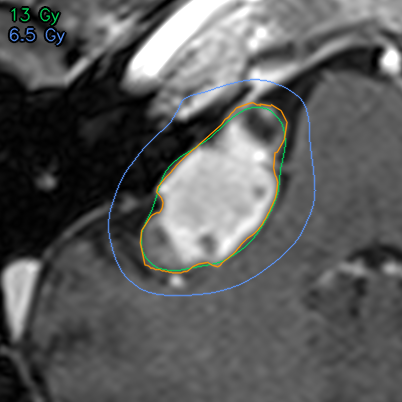
Close-up axial MR images (55 mm field) with the lines of a single-session Gamma Knife plan; 68-year-old female patient, patient's left on the viewer's right.
Lower level, contrast-enhanced T1-weighted 3D gradient-echo.
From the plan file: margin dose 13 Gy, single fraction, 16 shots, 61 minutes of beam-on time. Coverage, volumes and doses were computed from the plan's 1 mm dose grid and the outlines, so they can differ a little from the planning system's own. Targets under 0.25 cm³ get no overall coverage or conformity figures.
Orange: the target, a right vestibular schwannoma. Green: the 13 Gy prescription isodose line. Blue: the 6.5 Gy line, half the prescription. On this slice about 97% of the target is inside the prescription isodose.
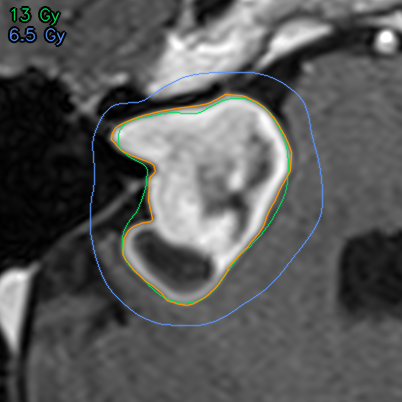
Level of the largest cross-section, contrast-enhanced T1-weighted 3D gradient-echo.
On this slice about 98% of the target is inside the prescription isodose.
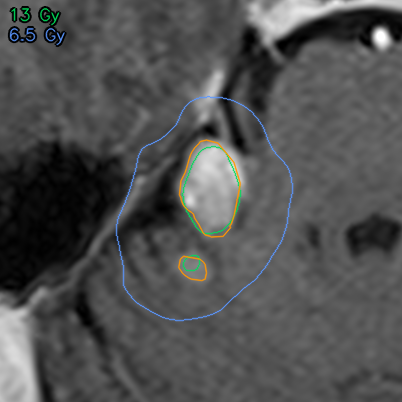
Contrast-enhanced T1-weighted 3D gradient-echo, upper part of the target.
On this slice about 82% of the target is inside the prescription isodose, and the rest lies outside it.
The target volume is 4.9 cm³ and the prescription isodose volume is 5.1 cm³. Coverage is about 96% and selectivity about 0.93, for a Paddick conformity index of about 0.90. The gradient index is about 2.5. The maximum dose is about 28 Gy, so the prescription falls on the 46% isodose.